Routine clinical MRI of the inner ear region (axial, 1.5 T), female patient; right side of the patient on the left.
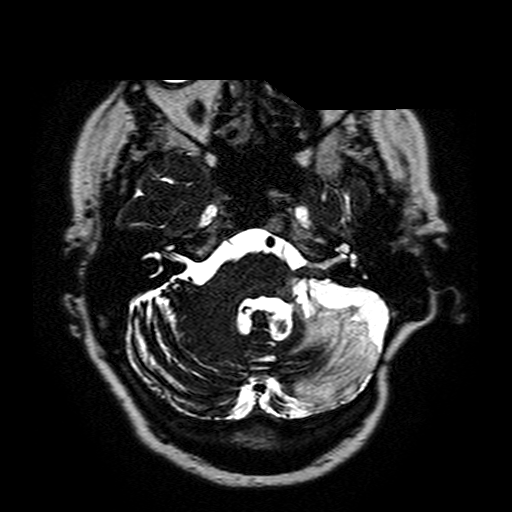
High-resolution T2-weighted (DRIVE), slice 37 of 72 (counted upward, 0.6 mm apart).
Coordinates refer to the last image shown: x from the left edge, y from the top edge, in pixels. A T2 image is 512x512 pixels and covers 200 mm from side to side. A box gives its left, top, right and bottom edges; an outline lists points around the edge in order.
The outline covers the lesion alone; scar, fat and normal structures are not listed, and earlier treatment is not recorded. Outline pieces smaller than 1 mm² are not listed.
Left vestibular schwannoma (acoustic neuroma): box [291, 262, 327, 280]. It measures 14 x 7 mm on this slice (longest diameter and the width at right angles to it). Its signal is lower than that of CSF on this sequence.
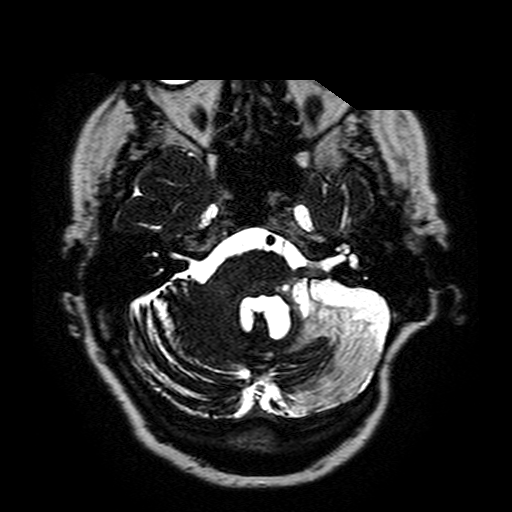
Slice 39 of 72.
Schwannoma, box [298, 261, 328, 279]. It measures 12 x 7.6 mm on this slice (longest diameter and the width at right angles to it). Compared with the bright fluid it appears gray.
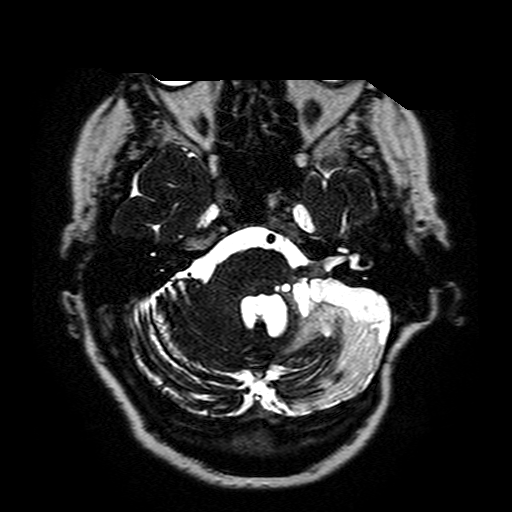
Slice 41 of 72.
Schwannoma, box [296, 261, 328, 278]. It measures 13 x 7.7 mm on this slice (longest diameter and the width at right angles to it). Its signal is lower than that of CSF on this sequence.
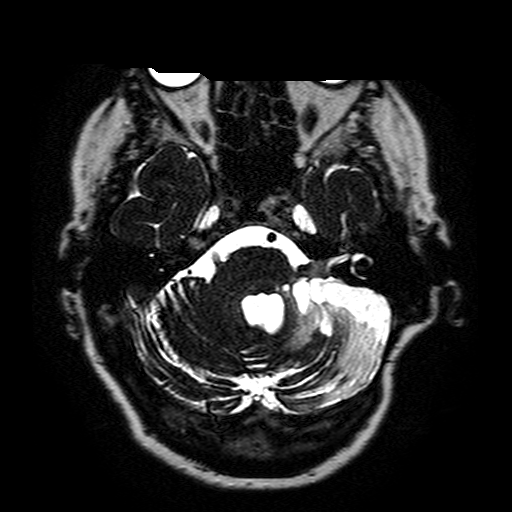
Slice 43 of 72.
Schwannoma, box [298, 261, 328, 278]. It measures 12 x 8.4 mm on this slice (longest diameter and the width at right angles to it). It is darker than the cerebrospinal fluid.
The tumor is at its widest on slice 37: 14 x 7 mm. Over all slices it is 19 mm tall, with a volume of 0.71 cm³.